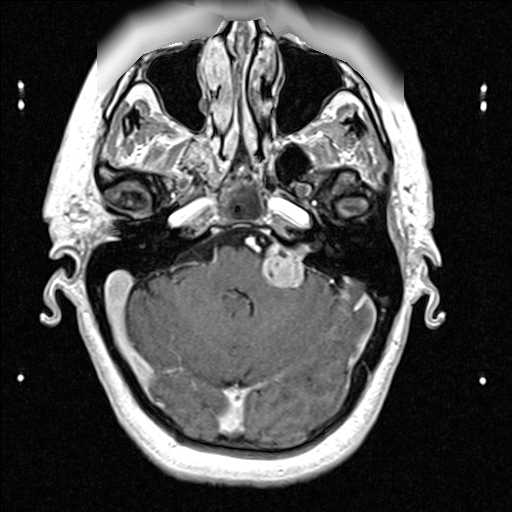
Stereotactic planning MRI (1.5 T), axial, 69-year-old female patient. Standard radiological display.
Slice 34 of 120, contrast-enhanced T1-weighted (1.5 mm spacing, numbered from below).
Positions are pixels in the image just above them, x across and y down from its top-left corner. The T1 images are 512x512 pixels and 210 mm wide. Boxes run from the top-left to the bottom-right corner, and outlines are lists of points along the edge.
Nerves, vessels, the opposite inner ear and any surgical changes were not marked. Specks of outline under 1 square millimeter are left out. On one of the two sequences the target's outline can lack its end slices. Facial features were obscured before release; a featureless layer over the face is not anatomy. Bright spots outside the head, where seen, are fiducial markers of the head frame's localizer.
On the patient's left side there is an acoustic neuroma (vestibular schwannoma): outline [298,288], [282,289], [270,286], [262,275], [262,266], [267,251], [274,243], [293,250], [297,249], [302,245], [308,245], [311,249], [305,253], [302,261], [304,266], [303,281]. On this slice it is 23 mm along its longest axis and 20 mm across. The lesion enhances.
Cochlea on the left, box {"left": 313, "top": 232, "right": 325, "bottom": 242}.
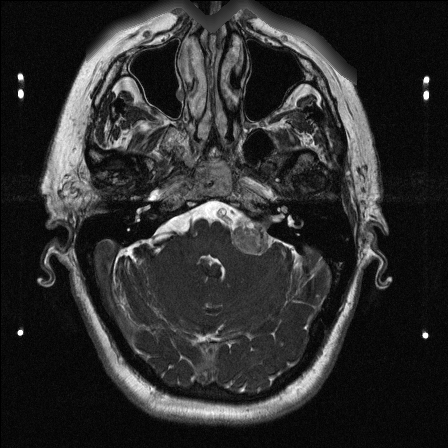
Thin-slice T2-weighted CISS image at about the same level (slice 26 of 80).
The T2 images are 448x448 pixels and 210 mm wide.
The tumor on this image: outline [273,218], [274,223], [270,224], [267,231], [269,235], [268,249], [263,254], [250,255], [239,252], [236,250], [232,243], [232,235], [236,223], [241,216], [248,216], [252,220], [262,221], [267,217]. On this slice it is 23 mm along its longest axis and 20 mm across. It is darker than the cerebrospinal fluid.
Cochlea on the left, box {"left": 277, "top": 206, "right": 287, "bottom": 214}.
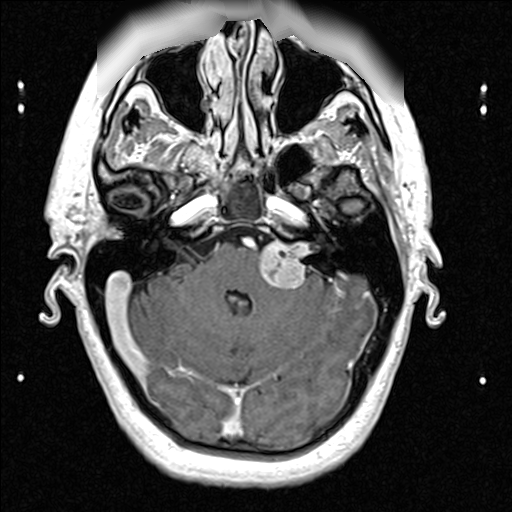
Contrast-enhanced T1-weighted, one slice higher (35/120).
The tumor on this image: outline [273,242], [279,242], [286,245], [297,242], [309,243], [310,250], [313,251], [299,258], [300,262], [305,266], [305,278], [302,285], [294,290], [270,287], [261,275], [259,256], [265,247]. On this slice it is 24 mm along its longest axis and 22 mm across.
Cochlea on the left, box {"left": 313, "top": 232, "right": 326, "bottom": 243}.
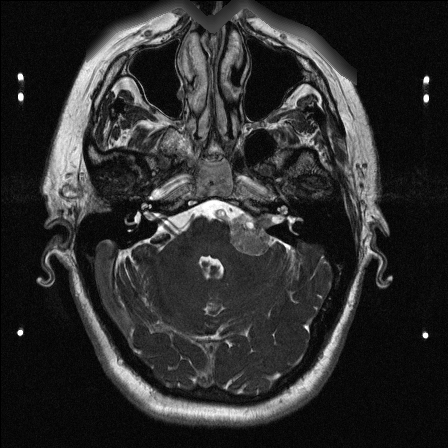
Thin-slice T2-weighted CISS image at about the same level (slice 27 of 80).
The tumor on this image: outline [272,215], [275,224], [264,228], [265,232], [270,235], [270,246], [268,251], [260,256], [239,253], [231,243], [229,237], [230,227], [235,219], [242,214], [247,214], [253,217], [263,214]. On this slice it is 24 mm along its longest axis and 22 mm across.
Cochlea on the left, box {"left": 277, "top": 205, "right": 288, "bottom": 215}.
These levels pass through the lower part of a left acoustic neuroma (vestibular schwannoma) that spans 21 mm from bottom to top.
The shortest distance from the tumor to the cochlea, over all slices, is 2.7 mm.